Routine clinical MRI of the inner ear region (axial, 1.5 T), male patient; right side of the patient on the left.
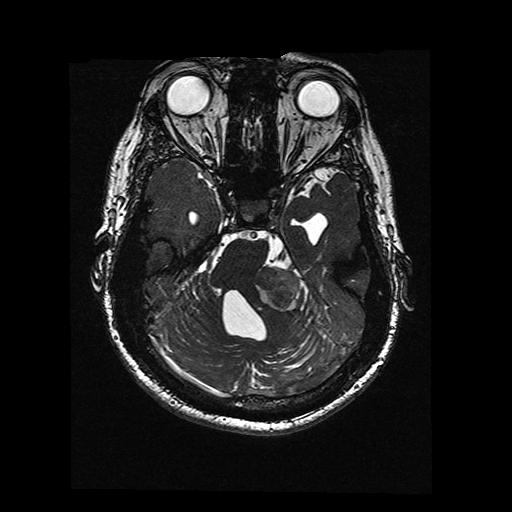
Slice 87 of 144, FIESTA (0.4 mm spacing, numbered from below).
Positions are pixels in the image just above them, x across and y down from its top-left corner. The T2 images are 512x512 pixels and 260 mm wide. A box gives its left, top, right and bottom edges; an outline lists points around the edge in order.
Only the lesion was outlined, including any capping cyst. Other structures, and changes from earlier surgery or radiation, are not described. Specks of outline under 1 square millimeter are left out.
On the patient's left side there is an acoustic neuroma (vestibular schwannoma): outline (x=263, y=265), (x=254, y=280), (x=258, y=297), (x=272, y=309), (x=283, y=314), (x=289, y=313), (x=296, y=308), (x=298, y=298), (x=300, y=297), (x=300, y=279), (x=291, y=271), (x=281, y=269), (x=278, y=266). On this slice it is 28 mm along its longest axis and 23 mm across. Its signal is lower than that of CSF on this sequence.
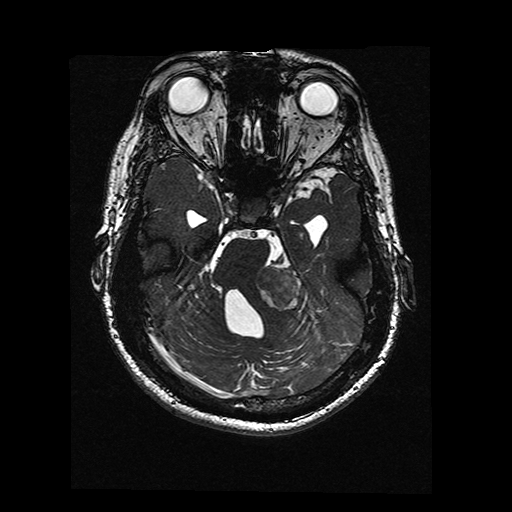
1.2 mm higher: slice 90/144.
Tumor: outline (x=261, y=267), (x=257, y=271), (x=255, y=278), (x=260, y=298), (x=267, y=306), (x=278, y=312), (x=287, y=313), (x=292, y=311), (x=297, y=306), (x=302, y=293), (x=302, y=282), (x=293, y=267), (x=286, y=269), (x=272, y=266). On this slice it is 27 mm along its longest axis and 23 mm across. It is darker than the cerebrospinal fluid.
These levels pass through the upper part of the tumor, which is 32 mm tall in all.